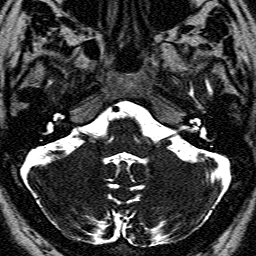
Routine MRI of the internal auditory meatuses and cerebellopontine angles, axial plane, 1 T, man. The patient's left is on the viewer's right.
Thin-slice T2-weighted image, slice 12/30 from the bottom; slice spacing 0.7 mm.
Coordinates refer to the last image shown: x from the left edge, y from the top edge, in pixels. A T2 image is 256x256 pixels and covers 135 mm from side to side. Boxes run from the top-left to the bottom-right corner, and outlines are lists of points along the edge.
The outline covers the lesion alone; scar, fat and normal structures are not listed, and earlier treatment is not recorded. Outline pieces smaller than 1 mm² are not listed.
Vestibular schwannoma on the right, box {"x1": 60, "y1": 123, "x2": 74, "y2": 128}. It measures 7.8 x 2.8 mm on this slice (longest diameter and the width at right angles to it). This slice clips the lower edge of the tumor.
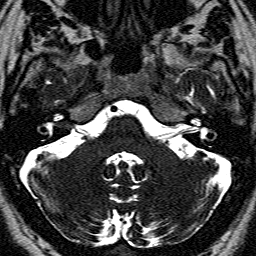
Slice 14 of 30, 1.4 mm higher.
Tumor: box {"x1": 55, "y1": 121, "x2": 74, "y2": 130}. It measures 10 x 5.1 mm on this slice (longest diameter and the width at right angles to it). Compared with the bright fluid it appears gray.
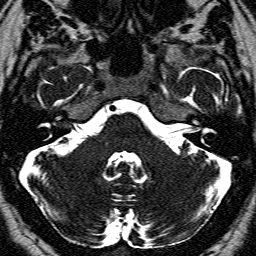
Slice 16 of 30, 1.4 mm higher.
Tumor: box {"x1": 56, "y1": 122, "x2": 73, "y2": 128}. It measures 9.3 x 4.4 mm on this slice (longest diameter and the width at right angles to it).
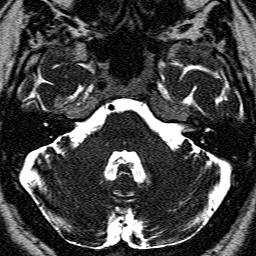
Slice 18 of 30, 1.4 mm higher.
Tumor: box {"x1": 70, "y1": 123, "x2": 76, "y2": 128}. It measures 3.4 x 3.2 mm on this slice (longest diameter and the width at right angles to it). This slice clips the upper edge of the tumor.
Right vestibular schwannoma, 10 x 5.1 mm at its widest on T2, 4.9 mm craniocaudally; volume 0.11 cm³.